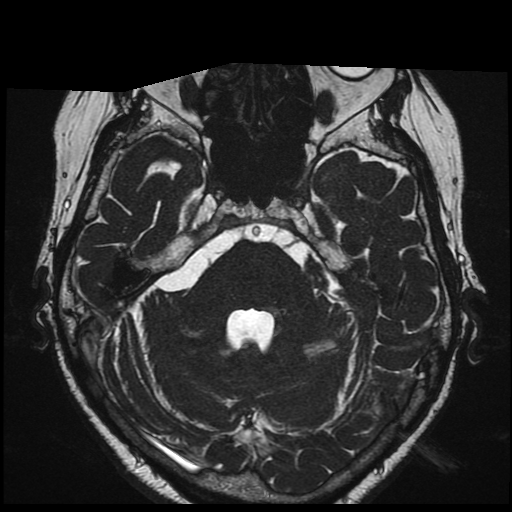
Axial MRI of the internal auditory canals at 1.5 T in a female patient, from routine clinical care. The patient's right is on the left of the image.
FIESTA image, slice 37/64 from the bottom; slice spacing 0.5 mm.
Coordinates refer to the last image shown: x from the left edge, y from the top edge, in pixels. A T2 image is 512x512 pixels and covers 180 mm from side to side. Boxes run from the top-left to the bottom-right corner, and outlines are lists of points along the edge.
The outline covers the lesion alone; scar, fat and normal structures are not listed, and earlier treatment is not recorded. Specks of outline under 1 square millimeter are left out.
There is a left-sided vestibular schwannoma (acoustic neuroma), outline [306,260], [306,275], [307,275], [308,283], [310,284], [310,286], [315,289], [327,290], [328,289], [328,282], [322,274], [322,265], [320,265], [316,260]. Longest in-plane diameter 13 mm, perpendicular width 7.6 mm. Compared with the bright fluid it appears gray.
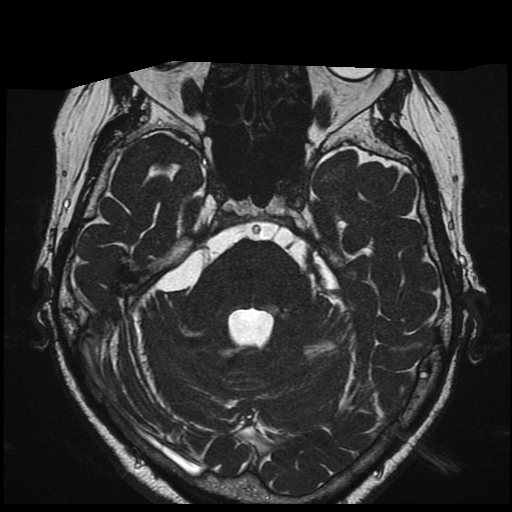
1 mm higher: slice 39/64.
The tumor on this image: 2 parts, box {"left": 301, "top": 263, "right": 320, "bottom": 275}; box {"left": 320, "top": 276, "right": 326, "bottom": 287}. The tumor's outline ends on this slice.
These levels pass through the upper part of the tumor, which is 11 mm tall in all.